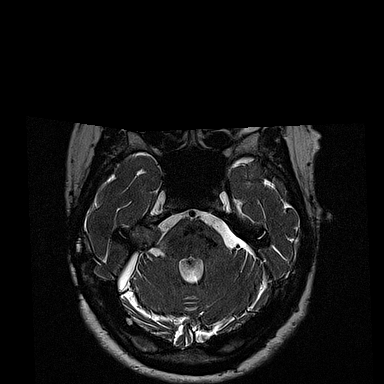
Axial MRI of the internal auditory canals at 3 T in a woman, from routine clinical care. The patient's right is on the left of the image.
Slice 38 of 56, heavily T2-weighted (0.5 mm spacing, numbered from below).
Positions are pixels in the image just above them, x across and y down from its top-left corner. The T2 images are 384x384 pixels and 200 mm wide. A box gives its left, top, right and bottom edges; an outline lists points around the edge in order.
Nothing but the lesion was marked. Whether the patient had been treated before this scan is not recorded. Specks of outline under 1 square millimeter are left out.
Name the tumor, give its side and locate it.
On the patient's right side there is an acoustic neuroma (vestibular schwannoma): outline [160,229], [157,228], [155,225], [136,226], [136,228], [133,230], [134,241], [136,242], [136,244], [138,244], [141,247], [149,247], [153,243], [158,241], [158,239], [161,237], [162,233], [161,233]. On this slice it is 15 mm along its longest axis and 12 mm across. Its signal is lower than that of CSF on this sequence.
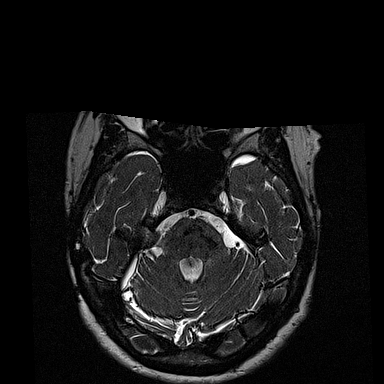
Slice 40 of 56, 1 mm higher.
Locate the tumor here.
The tumor on this image: outline [143,226], [142,236], [141,236], [141,246], [145,247], [145,248], [152,248], [159,242], [160,232], [151,231], [147,226]. On this slice it is 12 mm along its longest axis and 12 mm across.
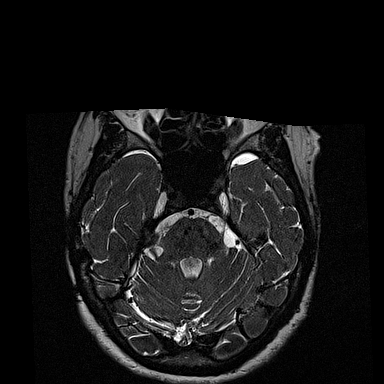
Slice 42 of 56, 1 mm higher.
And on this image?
The tumor on this image: outline [145,230], [145,234], [147,236], [147,245], [153,245], [159,239], [159,235], [153,234], [151,231]. On this slice it is 8.8 mm along its longest axis and 7.9 mm across. This is the highest slice with a tumor outline.
These levels pass through the upper part of a right acoustic neuroma (vestibular schwannoma) that spans 12 mm from bottom to top.